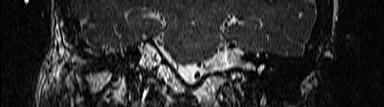
63-year-old male patient. Coronal views rebuilt from the axial 3D planning MRI (1.5 T), patient's right on the left.
High-resolution T2-weighted, coronal plane.
Findings:
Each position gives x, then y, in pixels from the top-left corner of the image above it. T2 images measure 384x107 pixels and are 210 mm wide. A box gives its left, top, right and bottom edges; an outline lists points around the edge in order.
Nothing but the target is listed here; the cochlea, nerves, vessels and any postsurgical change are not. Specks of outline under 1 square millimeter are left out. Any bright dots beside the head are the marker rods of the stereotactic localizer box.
Left vestibular schwannoma (acoustic neuroma): box (x1=220 y1=50 x2=255 y2=70). Transverse 19 mm, craniocaudal 11 mm in this plane.
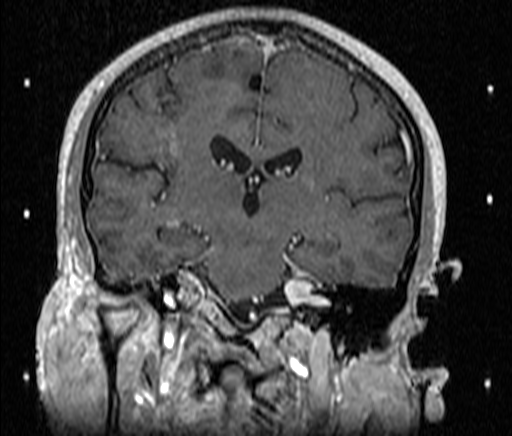
Post-gadolinium T1-weighted, same coronal plane.
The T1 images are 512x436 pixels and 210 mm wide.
The tumor on this image: box (x1=284 y1=280 x2=331 y2=306). Transverse 19 mm, craniocaudal 11 mm in this plane. It enhances strongly and fairly evenly.
Impression:
From the outlines on all axial T1 slices, the tumor spans 20 mm from side to side, 14 mm from front to back and 14 mm from bottom to top; its volume is 1.3 cm³.